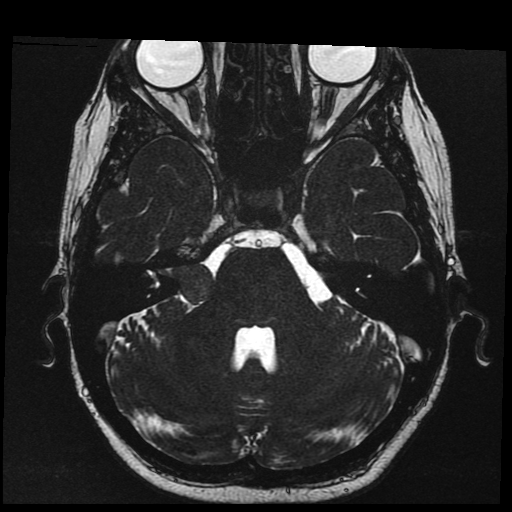
Axial MRI of the internal auditory canals at 1.5 T in a woman, from routine clinical care. The patient's right is on the left of the image.
FIESTA, slice 39 of 72 (counted upward, 0.5 mm apart).
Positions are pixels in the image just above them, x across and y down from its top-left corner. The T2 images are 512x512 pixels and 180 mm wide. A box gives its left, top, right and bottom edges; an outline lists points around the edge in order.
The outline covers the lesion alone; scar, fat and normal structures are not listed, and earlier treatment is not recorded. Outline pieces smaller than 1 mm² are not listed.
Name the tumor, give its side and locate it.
Right acoustic neuroma (vestibular schwannoma): box x1=172, y1=264, x2=215, y2=304. Longest in-plane diameter 17 mm, perpendicular width 14 mm. It is darker than the cerebrospinal fluid.
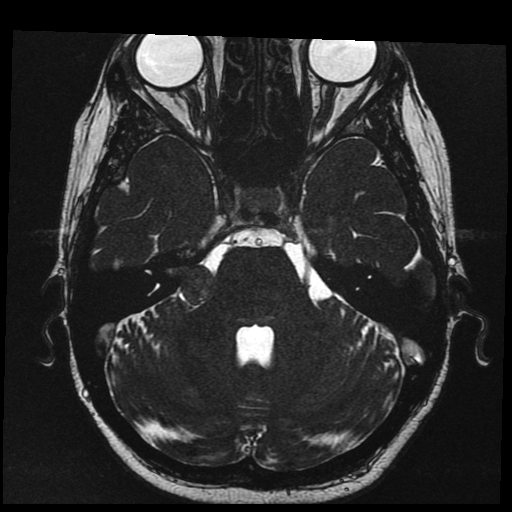
Slice 41 of 72, 1 mm higher.
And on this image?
The tumor on this image: box x1=173, y1=266, x2=216, y2=306. Longest in-plane diameter 17 mm, perpendicular width 14 mm.
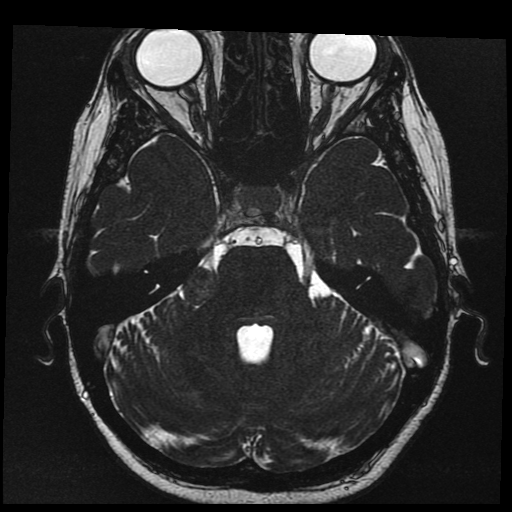
Slice 43 of 72, 1 mm higher.
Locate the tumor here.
The tumor on this image: box x1=184, y1=267, x2=216, y2=304. Longest in-plane diameter 14 mm, perpendicular width 11 mm.
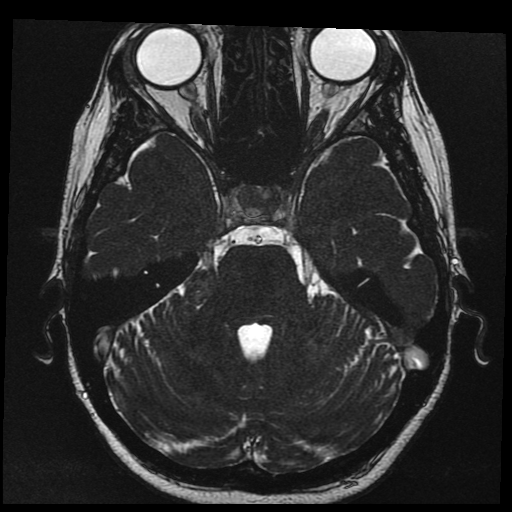
Slice 45 of 72, 1 mm higher.
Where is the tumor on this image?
The tumor on this image: box x1=184, y1=270, x2=216, y2=304. Longest in-plane diameter 14 mm, perpendicular width 10 mm.
These levels pass through the middle part of a right acoustic neuroma (vestibular schwannoma) that spans 13 mm from bottom to top.